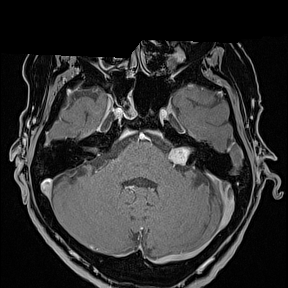
Routine clinical MRI of the inner ear region (axial, 3 T), female patient; right side of the patient on the left.
Slice 20 of 44, contrast-enhanced T1-weighted (1 mm spacing, numbered from below).
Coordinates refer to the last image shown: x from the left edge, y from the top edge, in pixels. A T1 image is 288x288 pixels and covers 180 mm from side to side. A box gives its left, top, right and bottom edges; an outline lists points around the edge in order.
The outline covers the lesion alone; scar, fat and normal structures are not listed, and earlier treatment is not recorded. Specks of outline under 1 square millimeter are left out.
Vestibular schwannoma on the left, outline (174, 147), (170, 151), (170, 154), (169, 154), (170, 161), (175, 165), (186, 165), (187, 158), (194, 151), (194, 149), (189, 148), (189, 147), (177, 147), (177, 148). On this slice it is 17 mm along its longest axis and 13 mm across. It is bright after contrast.
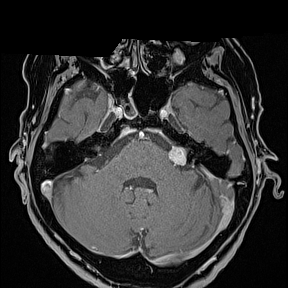
Slice 21 of 44, 1 mm higher.
The tumor on this image: outline (172, 147), (172, 150), (169, 153), (169, 159), (175, 165), (178, 165), (178, 166), (186, 165), (186, 156), (187, 156), (188, 150), (185, 148), (182, 148), (182, 147). On this slice it is 14 mm along its longest axis and 13 mm across. It enhances strongly and fairly evenly.
These levels pass through the middle part of the tumor, which is 13 mm tall in all.